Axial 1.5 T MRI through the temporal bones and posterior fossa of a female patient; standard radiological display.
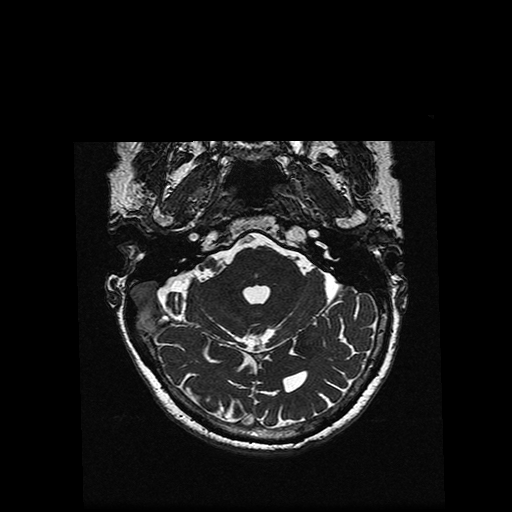
Slice 62 of 144, heavily T2-weighted 3D FIESTA (0.4 mm spacing, numbered from below).
FINDINGS:
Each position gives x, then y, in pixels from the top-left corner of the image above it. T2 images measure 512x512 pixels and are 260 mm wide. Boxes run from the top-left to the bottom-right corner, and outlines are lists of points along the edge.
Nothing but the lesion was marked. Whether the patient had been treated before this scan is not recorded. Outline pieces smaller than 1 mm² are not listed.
There is a right-sided acoustic neuroma (vestibular schwannoma), box left=205, top=258, right=220, bottom=272. Longest in-plane diameter 8.5 mm, perpendicular width 6.5 mm. Compared with the bright fluid it appears gray.
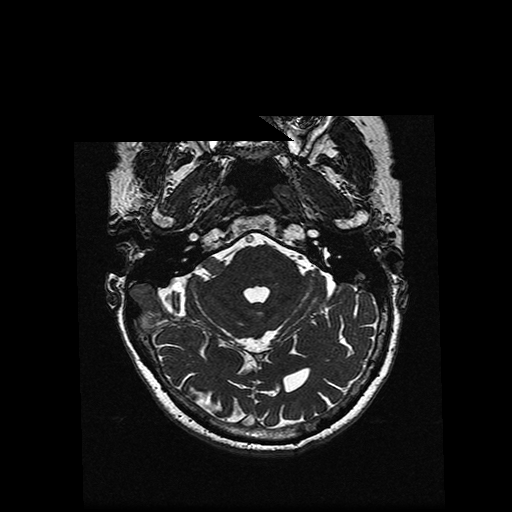
Slice 65 of 144, 1.2 mm higher.
The tumor on this image: box left=202, top=256, right=225, bottom=277. Longest in-plane diameter 12 mm, perpendicular width 10 mm. Its signal is lower than that of CSF on this sequence.
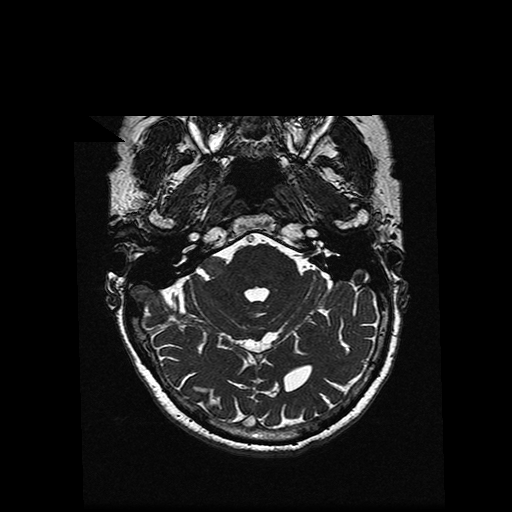
Slice 68 of 144, 1.2 mm higher.
The tumor on this image: box left=200, top=257, right=227, bottom=279. Longest in-plane diameter 14 mm, perpendicular width 12 mm.
Summary:
These levels pass through the lower part of the tumor, which is 14 mm tall in all.